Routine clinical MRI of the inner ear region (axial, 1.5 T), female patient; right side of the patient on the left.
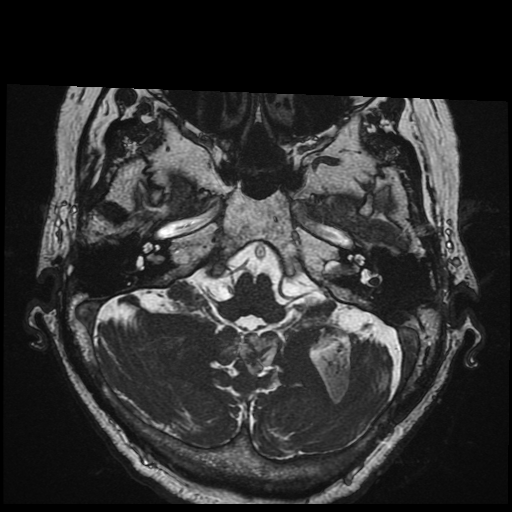
Slice 18 of 64, heavily T2-weighted 3D FIESTA (0.5 mm spacing, numbered from below).
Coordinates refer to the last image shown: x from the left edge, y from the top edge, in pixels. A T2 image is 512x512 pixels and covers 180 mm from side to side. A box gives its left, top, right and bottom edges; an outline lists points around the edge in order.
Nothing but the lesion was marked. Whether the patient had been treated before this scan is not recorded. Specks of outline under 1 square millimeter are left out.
On the patient's left side there is a vestibular schwannoma: outline (354 268), (350 264), (341 265), (337 268), (334 268), (332 271), (326 271), (323 274), (323 280), (327 281), (332 277), (339 277), (341 275), (347 275), (349 272), (354 271). Longest in-plane diameter 12 mm, perpendicular width 4 mm. This slice clips the lower edge of the tumor.
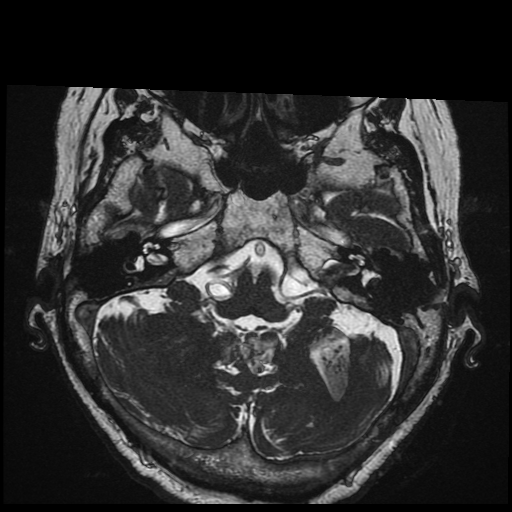
1 mm higher: slice 20/64.
The tumor on this image: outline (352 266), (350 266), (350 265), (335 265), (335 266), (330 267), (329 270), (323 276), (320 276), (321 284), (324 287), (335 287), (337 279), (341 275), (345 275), (345 274), (348 274), (348 273), (352 272). Longest in-plane diameter 12 mm, perpendicular width 6.9 mm. Its signal is lower than that of CSF on this sequence.
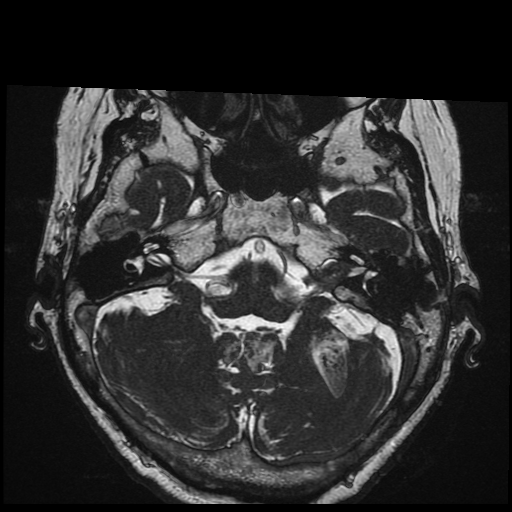
1 mm higher: slice 22/64.
The tumor on this image: outline (351 265), (348 263), (329 263), (322 270), (310 270), (305 276), (302 276), (300 278), (300 281), (303 286), (312 286), (314 292), (317 294), (325 291), (332 291), (336 285), (349 274), (351 271). Longest in-plane diameter 19 mm, perpendicular width 9.7 mm.
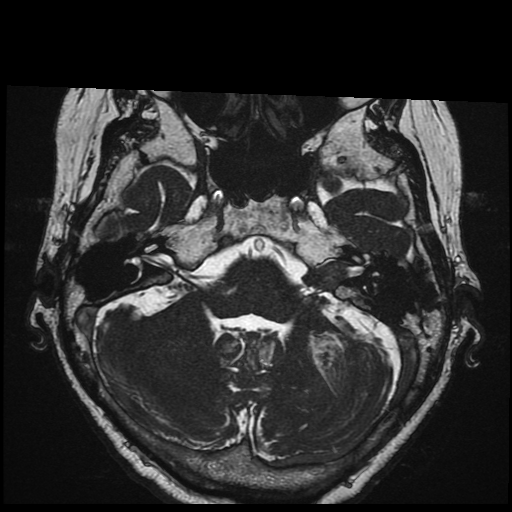
1 mm higher: slice 24/64.
The tumor on this image: outline (348 266), (344 263), (324 265), (319 269), (315 269), (311 273), (304 275), (302 281), (309 287), (317 287), (326 292), (334 291), (342 281), (345 281), (348 278), (346 273). Longest in-plane diameter 17 mm, perpendicular width 9.7 mm.
Left vestibular schwannoma, 19 x 9.7 mm at its widest on T2, 11 mm craniocaudally; volume 0.99 cm³.